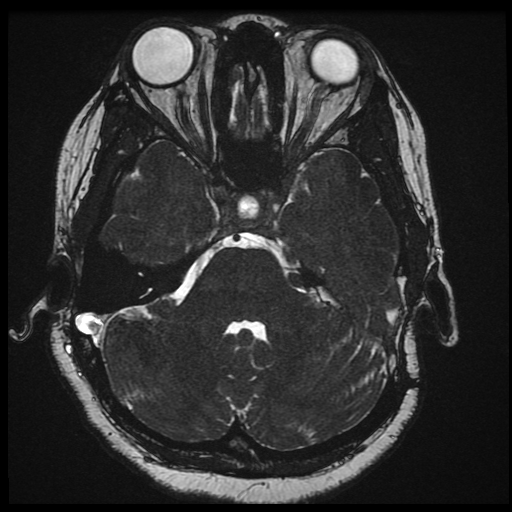
Routine clinical MRI of the inner ear region (axial, 1.5 T), woman; right side of the patient on the left.
High-resolution T2-weighted (FIESTA), slice 47 of 64 (counted upward, 0.5 mm apart).
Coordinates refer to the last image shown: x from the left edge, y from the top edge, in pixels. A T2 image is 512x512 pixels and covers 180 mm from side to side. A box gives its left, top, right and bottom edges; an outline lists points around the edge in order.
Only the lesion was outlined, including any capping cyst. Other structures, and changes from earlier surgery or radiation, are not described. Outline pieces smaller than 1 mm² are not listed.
Left vestibular schwannoma: outline (287,273), (287,281), (291,285), (296,286), (296,287), (300,287), (300,288), (304,288), (304,276), (303,275), (299,275), (296,272). Longest in-plane diameter 7.9 mm, perpendicular width 5.4 mm.
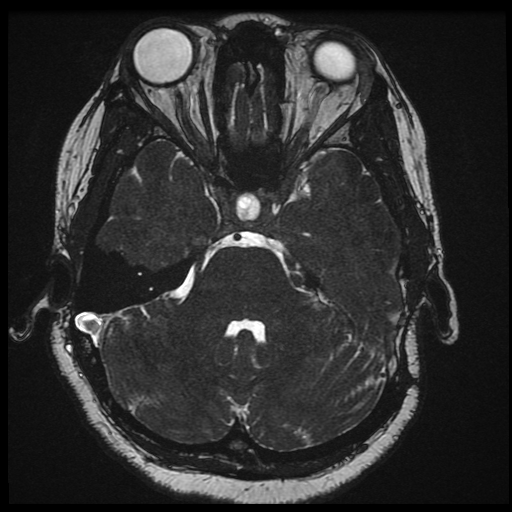
Slice 49 of 64, 1 mm higher.
The tumor on this image: box (x1=291 y1=273 x2=302 y2=287). Longest in-plane diameter 6 mm, perpendicular width 3.8 mm.
These levels pass through the upper part of a left vestibular schwannoma that spans 15 mm from bottom to top.